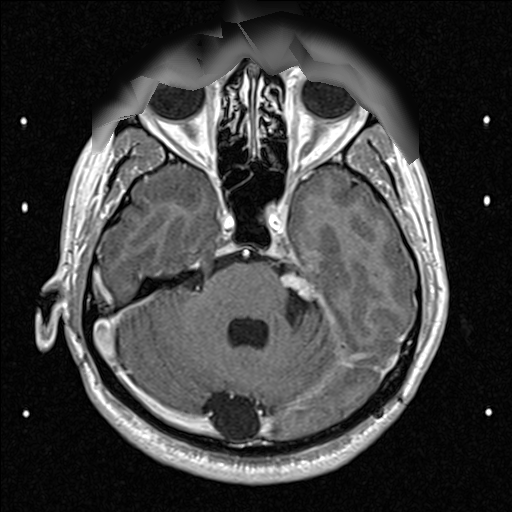
MRI through the posterior fossa, axial plane, 1.5 T. 47-year-old man; planning study for stereotactic radiosurgery. Anterior is up and the patient's left is on the viewer's right.
T1-weighted with contrast image, slice 43/120 from the bottom; slice spacing 1.5 mm.
Findings:
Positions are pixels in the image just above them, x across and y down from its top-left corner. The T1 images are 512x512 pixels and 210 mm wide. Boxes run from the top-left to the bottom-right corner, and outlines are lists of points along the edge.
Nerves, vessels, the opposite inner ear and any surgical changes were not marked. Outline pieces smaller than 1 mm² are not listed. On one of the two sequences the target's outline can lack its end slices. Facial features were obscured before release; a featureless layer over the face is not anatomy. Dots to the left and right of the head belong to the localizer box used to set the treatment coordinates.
Left vestibular schwannoma (acoustic neuroma): outline (312,301), (307,301), (299,294), (298,290), (291,287), (283,286), (280,281), (281,277), (292,273), (294,273), (296,277), (306,280), (311,285), (313,297). Longest in-plane diameter 16 mm, perpendicular width 7.9 mm. It enhances strongly and fairly evenly.
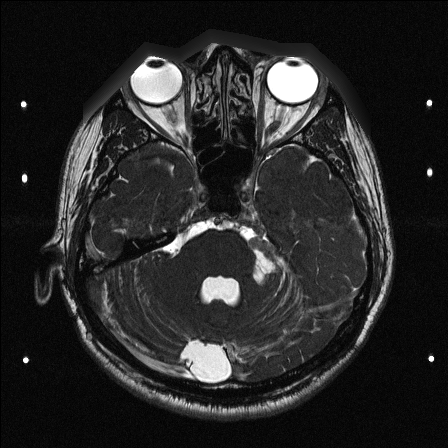
Nearly the same level, high-resolution T2-weighted (CISS), slice 34/80.
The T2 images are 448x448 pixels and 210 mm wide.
Tumor: outline (278,261), (275,262), (272,262), (265,257), (264,254), (260,251), (251,250), (249,246), (249,241), (254,238), (260,237), (278,248), (279,254). Longest in-plane diameter 16 mm, perpendicular width 7.6 mm. Compared with the bright fluid it appears gray.
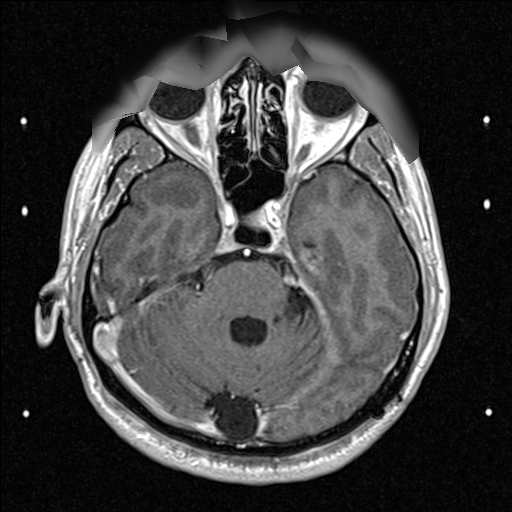
Next slice up, T1-weighted with contrast (44 of 120).
Tumor: box (x1=283 y1=274 x2=298 y2=287). Longest in-plane diameter 7 mm, perpendicular width 5 mm. The lesion enhances. This slice clips the upper edge of the tumor.
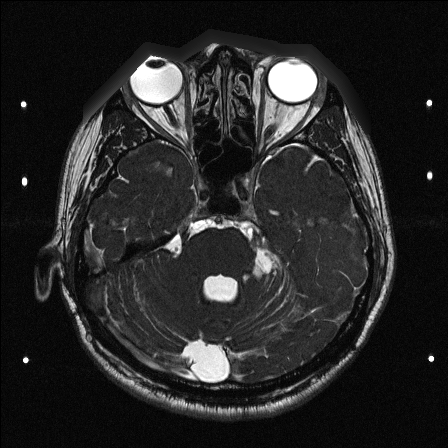
Nearly the same level, high-resolution T2-weighted (CISS), slice 35/80.
Tumor: outline (268,254), (262,251), (261,250), (257,249), (254,247), (251,246), (250,242), (251,240), (258,238), (266,241), (269,246). Longest in-plane diameter 10 mm, perpendicular width 6.1 mm. It is darker than the cerebrospinal fluid.
Summary:
These levels pass through the upper part of the tumor, which is 16 mm tall in all.